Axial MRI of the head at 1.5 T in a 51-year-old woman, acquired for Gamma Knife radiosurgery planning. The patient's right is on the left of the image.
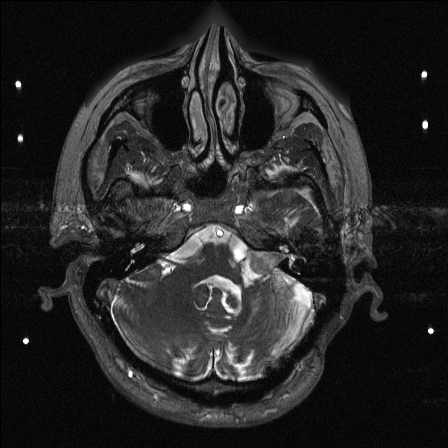
Slice 10 of 80, thin-slice T2-weighted CISS (1.5 mm spacing, numbered from below).
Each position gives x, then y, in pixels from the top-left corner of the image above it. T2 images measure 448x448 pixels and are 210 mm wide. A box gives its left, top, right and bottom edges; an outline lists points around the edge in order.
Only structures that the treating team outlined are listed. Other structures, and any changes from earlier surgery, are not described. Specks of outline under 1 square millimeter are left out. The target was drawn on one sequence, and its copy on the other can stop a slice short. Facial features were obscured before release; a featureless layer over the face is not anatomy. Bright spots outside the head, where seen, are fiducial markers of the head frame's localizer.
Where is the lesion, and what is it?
There is a left-sided vestibular schwannoma (acoustic neuroma), box x1=250, y1=251, x2=285, y2=275. On this slice it is 17 mm along its longest axis and 12 mm across. It is darker than the cerebrospinal fluid.
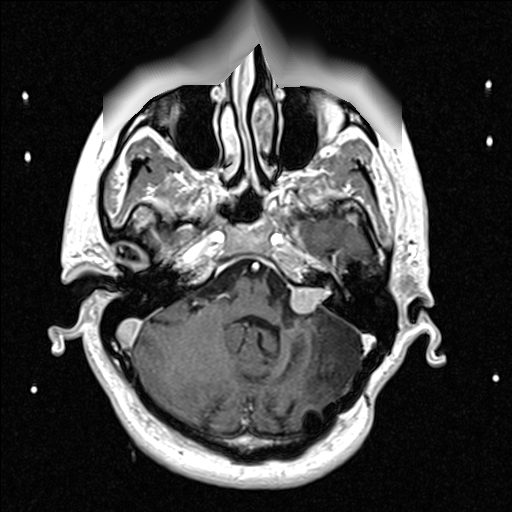
The matching post-gadolinium T1-weighted slice (34 of 120).
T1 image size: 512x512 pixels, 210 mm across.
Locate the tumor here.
Schwannoma, box x1=290, y1=287, x2=330, y2=314. On this slice it is 17 mm along its longest axis and 12 mm across. It enhances strongly and fairly evenly.
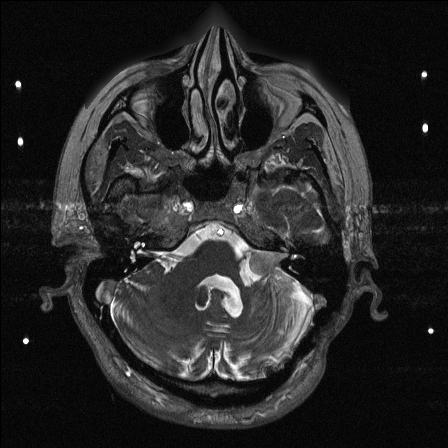
Thin-slice T2-weighted CISS, one slice higher (11/80).
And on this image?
Schwannoma, box x1=249, y1=249, x2=284, y2=275. On this slice it is 17 mm along its longest axis and 14 mm across. Compared with the bright fluid it appears gray.
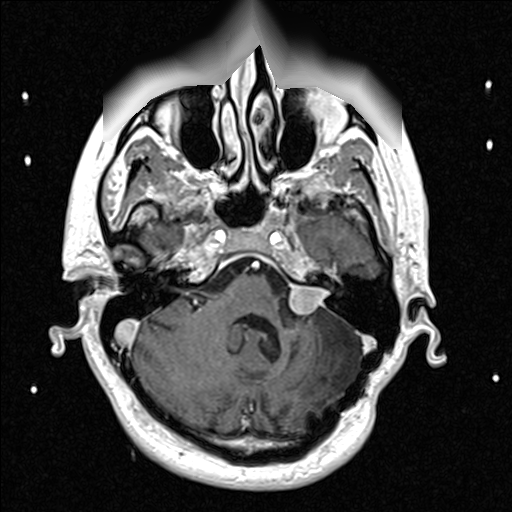
The matching post-gadolinium T1-weighted slice (35 of 120).
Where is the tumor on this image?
Schwannoma, box x1=289, y1=285, x2=330, y2=314. On this slice it is 18 mm along its longest axis and 13 mm across. It enhances strongly and fairly evenly.
Largest axial size 18 x 13 mm, craniocaudal extent 15 mm, volume 1.2 cm³ (from the T1 outlines on all slices).